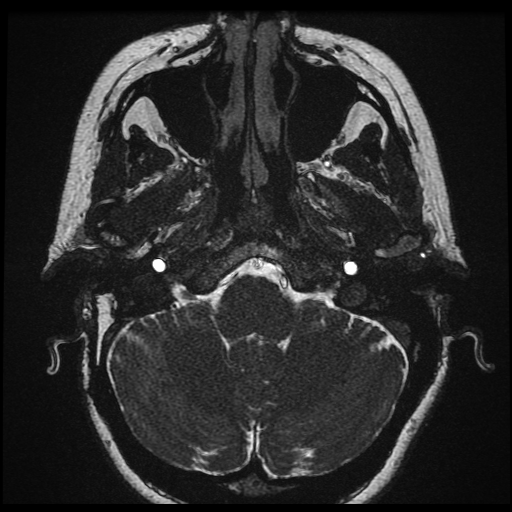
Routine clinical MRI of the inner ear region (axial, 1.5 T), female patient; right side of the patient on the left.
Heavily T2-weighted 3D FIESTA, slice 25 of 84 (counted upward, 0.5 mm apart).
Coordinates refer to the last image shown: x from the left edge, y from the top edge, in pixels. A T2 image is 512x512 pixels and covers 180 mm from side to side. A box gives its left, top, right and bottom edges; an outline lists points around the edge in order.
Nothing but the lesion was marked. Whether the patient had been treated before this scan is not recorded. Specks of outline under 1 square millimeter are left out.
There is a right-sided vestibular schwannoma, box {"x1": 181, "y1": 291, "x2": 196, "y2": 302}. It measures 5.8 x 2.9 mm on this slice (longest diameter and the width at right angles to it). The tumor's outline begins on this slice and continues upward.
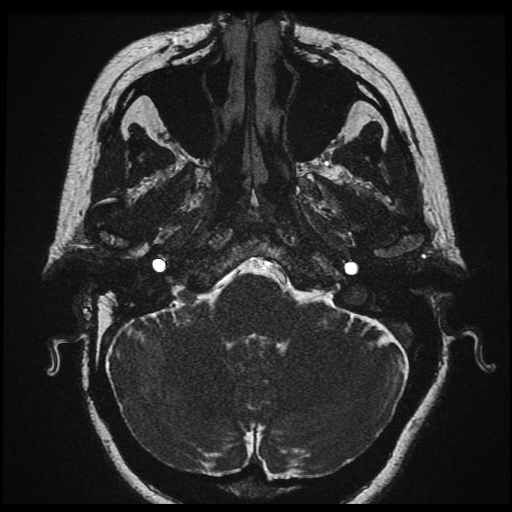
Slice 27 of 84.
Schwannoma, box {"x1": 179, "y1": 290, "x2": 196, "y2": 304}. It measures 6 x 5 mm on this slice (longest diameter and the width at right angles to it).
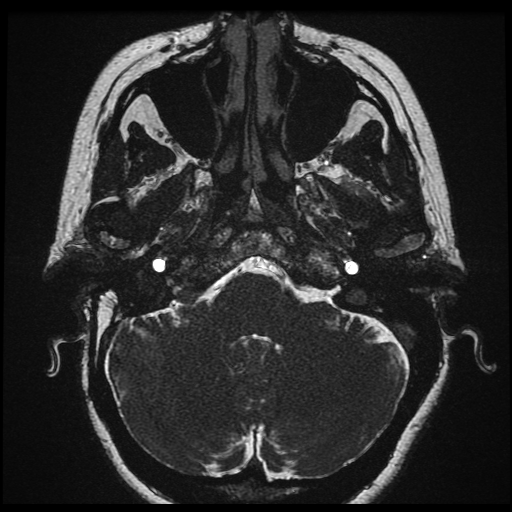
Slice 29 of 84.
Schwannoma, box {"x1": 178, "y1": 289, "x2": 198, "y2": 304}. It measures 7.1 x 5.2 mm on this slice (longest diameter and the width at right angles to it).
These levels pass through the lower part of the tumor, which is 20 mm tall in all.